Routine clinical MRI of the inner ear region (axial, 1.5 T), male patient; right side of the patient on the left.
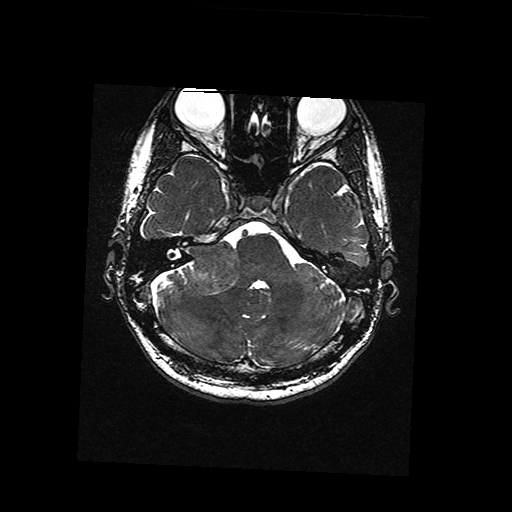
Heavily T2-weighted 3D FIESTA, slice 98 of 144 (counted upward, 0.4 mm apart).
Findings:
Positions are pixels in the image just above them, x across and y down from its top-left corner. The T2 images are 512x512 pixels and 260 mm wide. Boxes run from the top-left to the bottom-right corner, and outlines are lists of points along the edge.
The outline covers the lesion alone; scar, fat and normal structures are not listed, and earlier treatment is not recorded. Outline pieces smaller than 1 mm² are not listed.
Vestibular schwannoma on the right, outline (229, 243), (196, 246), (190, 250), (193, 255), (193, 283), (196, 292), (204, 297), (218, 295), (233, 287), (239, 281), (242, 263). Longest in-plane diameter 30 mm, perpendicular width 29 mm. It is darker than the cerebrospinal fluid.
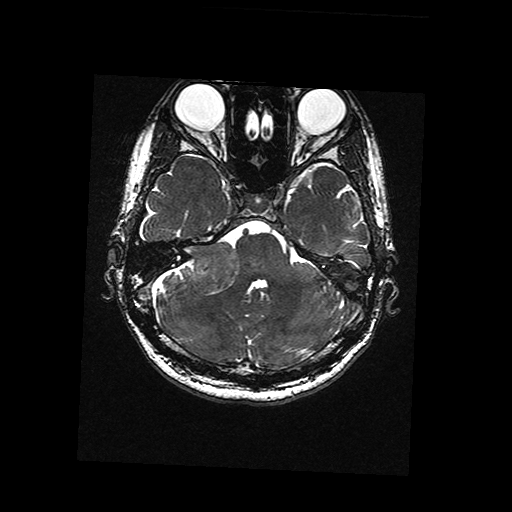
Slice 101 of 144, 1.2 mm higher.
The tumor on this image: outline (228, 243), (198, 246), (191, 251), (191, 257), (195, 259), (193, 282), (196, 289), (204, 296), (220, 294), (230, 289), (236, 282), (239, 275), (239, 260), (237, 254). Longest in-plane diameter 30 mm, perpendicular width 27 mm. Compared with the bright fluid it appears gray.
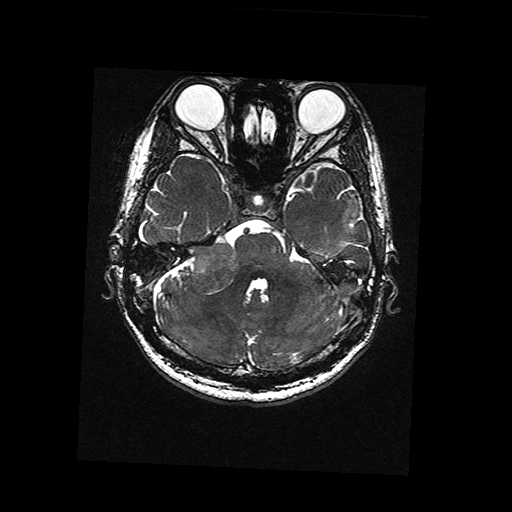
Slice 104 of 144, 1.2 mm higher.
The tumor on this image: outline (228, 243), (195, 244), (192, 246), (192, 251), (195, 252), (195, 260), (191, 272), (193, 289), (198, 295), (216, 294), (226, 288), (239, 274), (239, 256). Longest in-plane diameter 30 mm, perpendicular width 28 mm. Its signal is lower than that of CSF on this sequence.
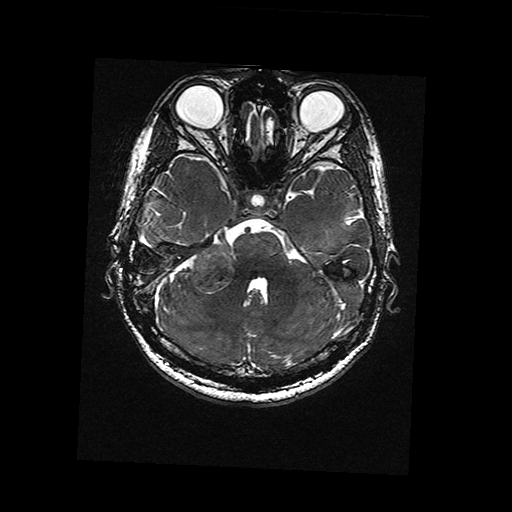
Slice 107 of 144, 1.2 mm higher.
The tumor on this image: outline (223, 245), (209, 245), (203, 248), (196, 257), (192, 280), (198, 290), (204, 294), (215, 294), (222, 291), (231, 284), (236, 271), (234, 256). Longest in-plane diameter 27 mm, perpendicular width 22 mm. Its signal is lower than that of CSF on this sequence.
Summary:
These levels pass through the middle part of a right vestibular schwannoma that spans 24 mm from bottom to top.